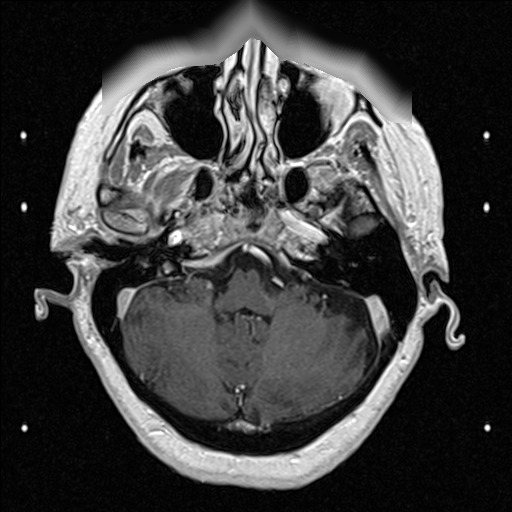
Stereotactic planning MRI (1.5 T), axial, 72-year-old female patient. Standard radiological display.
Contrast-enhanced T1-weighted 3D gradient-echo, slice 35 of 120 (counted upward, 1.5 mm apart).
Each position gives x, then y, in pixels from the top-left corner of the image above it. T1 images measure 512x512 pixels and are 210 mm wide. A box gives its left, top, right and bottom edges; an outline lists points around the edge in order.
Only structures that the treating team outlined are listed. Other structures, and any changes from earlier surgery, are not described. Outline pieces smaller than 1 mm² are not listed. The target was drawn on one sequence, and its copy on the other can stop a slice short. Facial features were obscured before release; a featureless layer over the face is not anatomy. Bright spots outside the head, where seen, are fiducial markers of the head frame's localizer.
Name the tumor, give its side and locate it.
Acoustic neuroma (vestibular schwannoma) on the left, box left=303, top=274, right=306, bottom=278. It measures 1.8 x 1.3 mm on this slice (longest diameter and the width at right angles to it). It is bright after contrast. This slice clips the lower edge of the tumor.
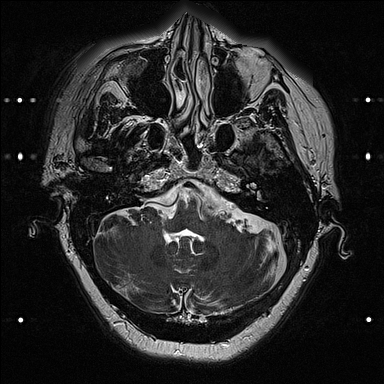
High-resolution T2-weighted, slice 18 of 40 (counted upward, 1.5 mm apart).
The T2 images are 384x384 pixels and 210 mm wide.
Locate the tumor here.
Tumor: box left=224, top=200, right=237, bottom=210. It measures 7.7 x 4.2 mm on this slice (longest diameter and the width at right angles to it).
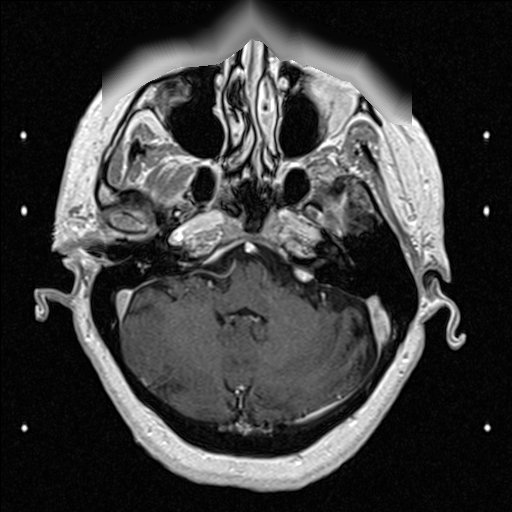
Nearly the same level, contrast-enhanced T1-weighted 3D gradient-echo, slice 36/120.
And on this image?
Tumor: outline [295, 269], [299, 269], [308, 272], [313, 275], [313, 278], [307, 282], [302, 281], [296, 275], [294, 273]. It measures 8.3 x 4.4 mm on this slice (longest diameter and the width at right angles to it).
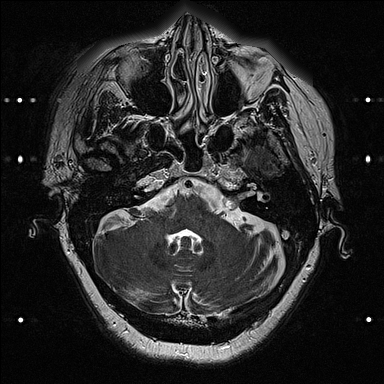
Next slice up, high-resolution T2-weighted (19 of 40).
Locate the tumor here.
Tumor: outline [250, 193], [247, 198], [239, 202], [238, 207], [234, 211], [230, 211], [225, 208], [221, 202], [221, 196], [223, 195], [229, 196], [243, 193]. It measures 17 x 10 mm on this slice (longest diameter and the width at right angles to it).
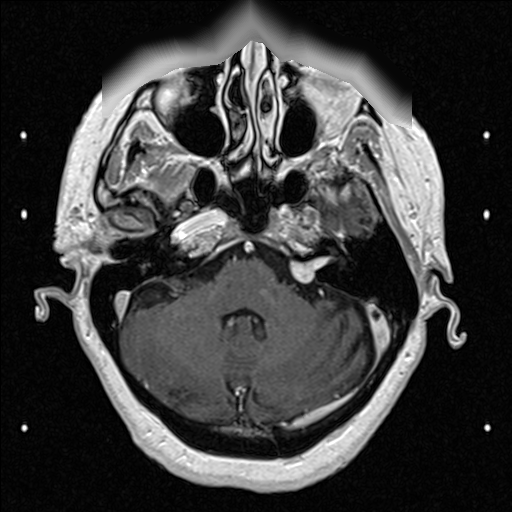
Nearly the same level, contrast-enhanced T1-weighted 3D gradient-echo, slice 37/120.
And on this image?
Tumor: outline [291, 273], [290, 263], [294, 261], [302, 263], [321, 257], [332, 257], [326, 264], [315, 271], [314, 278], [308, 283], [300, 282], [294, 278]. It measures 18 x 11 mm on this slice (longest diameter and the width at right angles to it). The lesion enhances fairly homogeneously.
These levels pass through the lower part of a left acoustic neuroma (vestibular schwannoma) that spans 12 mm from bottom to top.